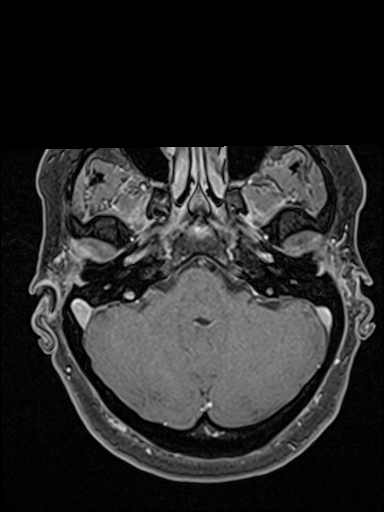
Routine clinical MRI of the inner ear region (axial, 1.5 T), female patient; right side of the patient on the left.
Post-gadolinium T1-weighted image, slice 13/36 from the bottom; slice spacing 0.9 mm.
FINDINGS:
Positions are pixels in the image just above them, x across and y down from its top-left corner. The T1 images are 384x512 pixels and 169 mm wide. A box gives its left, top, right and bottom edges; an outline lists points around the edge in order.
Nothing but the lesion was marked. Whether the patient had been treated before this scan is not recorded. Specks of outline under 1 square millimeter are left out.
Vestibular schwannoma on the left, box left=245, top=285, right=252, bottom=290. On this slice it is 3.7 mm along its longest axis and 2.2 mm across. The tumor's outline begins on this slice and continues upward.
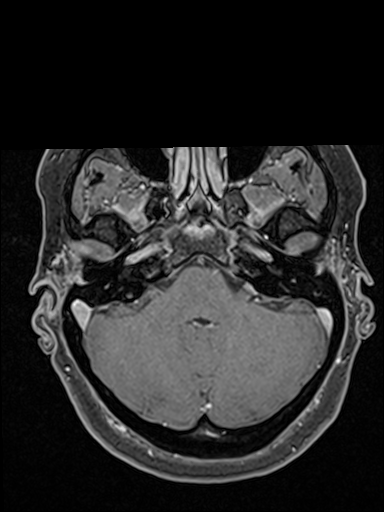
Slice 14 of 36.
The tumor on this image: box left=244, top=282, right=255, bottom=293. On this slice it is 6.2 mm along its longest axis and 3.3 mm across. It is bright after contrast.
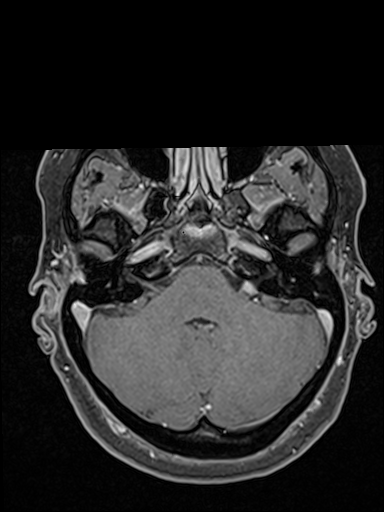
Slice 15 of 36.
The tumor on this image: outline [244, 281], [243, 290], [246, 293], [249, 293], [250, 295], [256, 296], [257, 295], [256, 287], [254, 287], [254, 285], [251, 284], [251, 282]. On this slice it is 8.4 mm along its longest axis and 5.2 mm across.
IMPRESSION:
These levels pass through the lower part of a left vestibular schwannoma that spans 14 mm from bottom to top.